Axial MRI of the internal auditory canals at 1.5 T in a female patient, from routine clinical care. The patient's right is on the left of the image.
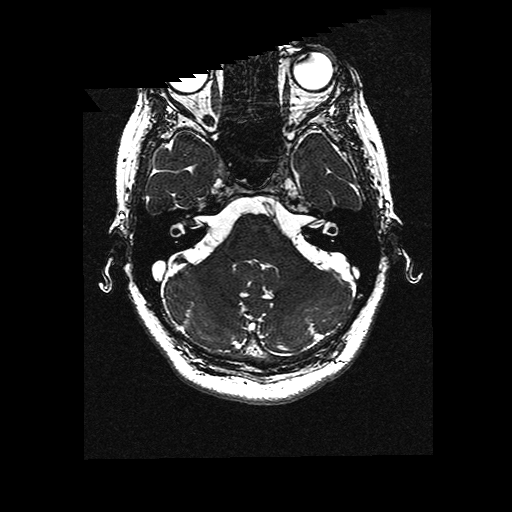
Slice 37 of 56, FIESTA (0.4 mm spacing, numbered from below).
Findings:
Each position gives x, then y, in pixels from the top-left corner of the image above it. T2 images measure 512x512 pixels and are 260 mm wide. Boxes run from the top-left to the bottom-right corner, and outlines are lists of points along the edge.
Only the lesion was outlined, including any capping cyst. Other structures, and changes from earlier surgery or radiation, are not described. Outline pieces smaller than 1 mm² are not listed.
Right vestibular schwannoma: box x1=186, y1=219, x2=197, y2=228. On this slice it is 6.3 mm along its longest axis and 4.9 mm across.
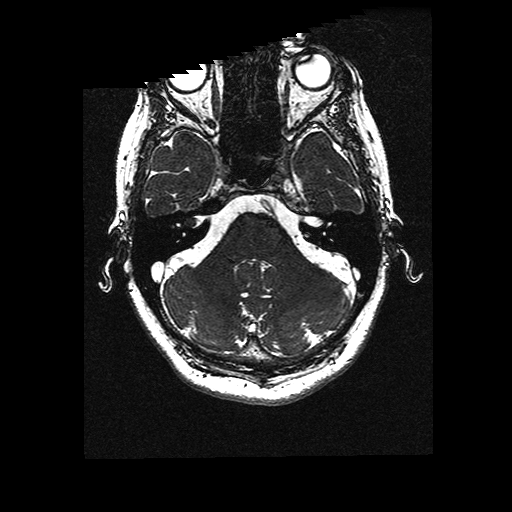
1.2 mm higher: slice 40/56.
Tumor: box x1=185, y1=218, x2=197, y2=228. On this slice it is 6.5 mm along its longest axis and 5.4 mm across. Its signal is lower than that of CSF on this sequence.
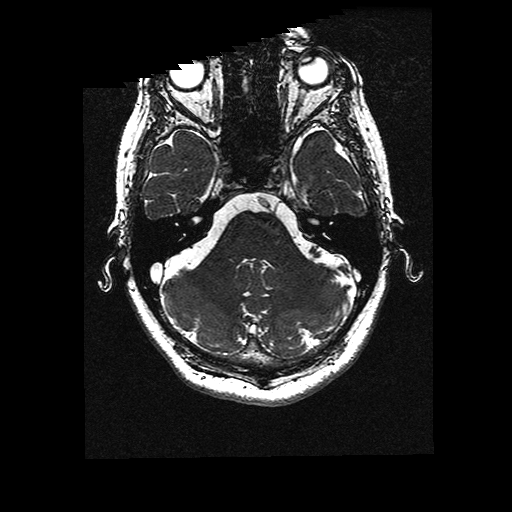
1.2 mm higher: slice 43/56.
Tumor: box x1=190, y1=220, x2=194, y2=225. On this slice it is 3.2 mm along its longest axis and 2.4 mm across. This is the highest slice with a tumor outline.
Impression:
These levels pass through most of the tumor, which is 3.6 mm tall in all.